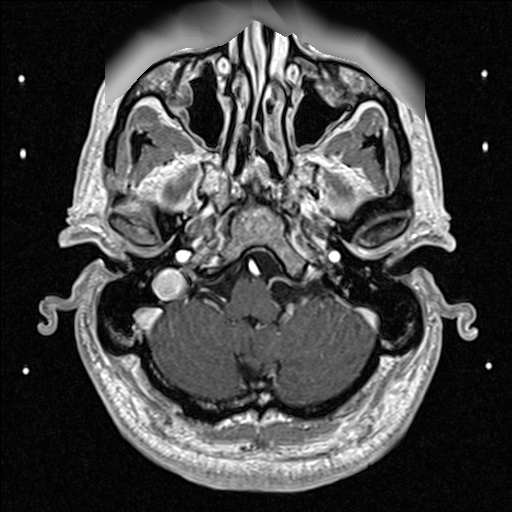
Stereotactic planning MRI (1.5 T), axial, 60-year-old male patient. Standard radiological display.
Slice 24 of 120, T1-weighted with contrast (1.5 mm spacing, numbered from below).
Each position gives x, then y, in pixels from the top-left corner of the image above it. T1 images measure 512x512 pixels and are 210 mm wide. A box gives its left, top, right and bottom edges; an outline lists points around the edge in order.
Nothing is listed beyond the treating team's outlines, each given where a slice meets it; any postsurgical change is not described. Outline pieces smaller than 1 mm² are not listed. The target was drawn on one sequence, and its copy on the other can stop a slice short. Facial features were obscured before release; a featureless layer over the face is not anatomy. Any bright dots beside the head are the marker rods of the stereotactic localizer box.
Acoustic neuroma (vestibular schwannoma) on the left, box left=302, top=299, right=307, bottom=304. Longest in-plane diameter 2.6 mm, perpendicular width 1.6 mm. It is bright after contrast. The tumor's outline begins on this slice and continues upward.
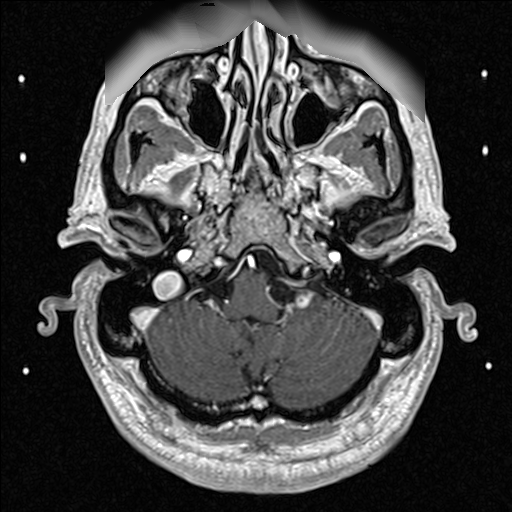
T1-weighted with contrast, one slice higher (25/120).
Tumor: box left=296, top=292, right=313, bottom=308. Longest in-plane diameter 8.4 mm, perpendicular width 5.3 mm. It is bright after contrast.
These levels pass through the lower part of a left acoustic neuroma (vestibular schwannoma) that spans 27 mm from bottom to top.